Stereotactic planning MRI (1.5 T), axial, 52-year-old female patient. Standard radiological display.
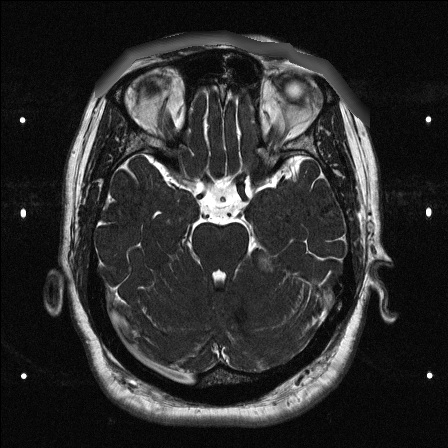
CISS image, slice 38/80 from the bottom; slice spacing 1.5 mm.
FINDINGS:
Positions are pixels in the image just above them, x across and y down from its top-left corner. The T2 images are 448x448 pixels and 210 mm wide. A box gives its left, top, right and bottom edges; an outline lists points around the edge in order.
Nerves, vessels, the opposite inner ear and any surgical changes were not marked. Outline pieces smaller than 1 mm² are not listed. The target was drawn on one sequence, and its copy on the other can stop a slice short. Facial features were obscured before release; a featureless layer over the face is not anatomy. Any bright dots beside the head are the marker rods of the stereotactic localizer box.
Vestibular schwannoma (acoustic neuroma) on the left, outline (269, 269), (263, 269), (261, 268), (259, 265), (260, 257), (262, 255), (267, 256), (271, 267). It measures 7.4 x 5 mm on this slice (longest diameter and the width at right angles to it). Its signal is lower than that of CSF on this sequence.
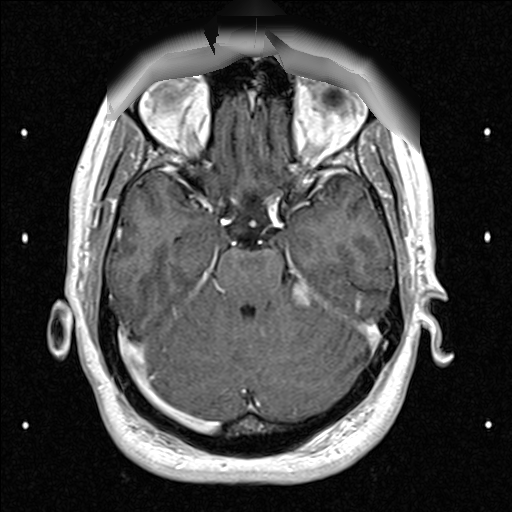
Contrast-enhanced T1-weighted image at about the same level (slice 45 of 120).
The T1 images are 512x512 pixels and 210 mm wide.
Schwannoma, outline (297, 285), (300, 284), (303, 286), (310, 302), (308, 305), (299, 305), (295, 304), (293, 299), (292, 293), (293, 288). It measures 9.4 x 6.4 mm on this slice (longest diameter and the width at right angles to it). It enhances strongly and fairly evenly.
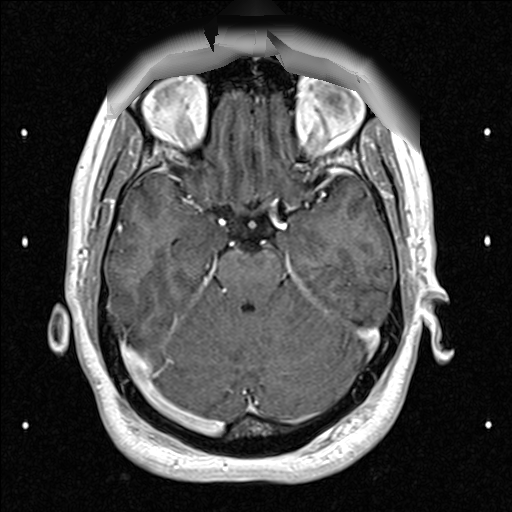
Contrast-enhanced T1-weighted, one slice higher (46/120).
Schwannoma, box [298, 292, 302, 296]. It measures 1.8 x 1.7 mm on this slice (longest diameter and the width at right angles to it). This slice clips the upper edge of the tumor.
Impression:
These levels pass through the upper part of the tumor, which is 20 mm tall in all.